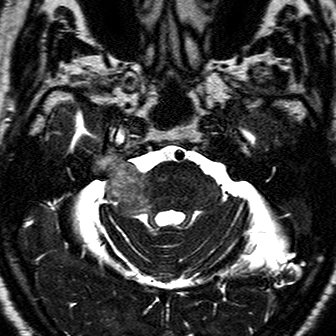
Routine clinical MRI of the inner ear region (axial, 1.5 T), male patient; right side of the patient on the left.
Heavily T2-weighted, slice 28 of 50 (counted upward, 0.7 mm apart).
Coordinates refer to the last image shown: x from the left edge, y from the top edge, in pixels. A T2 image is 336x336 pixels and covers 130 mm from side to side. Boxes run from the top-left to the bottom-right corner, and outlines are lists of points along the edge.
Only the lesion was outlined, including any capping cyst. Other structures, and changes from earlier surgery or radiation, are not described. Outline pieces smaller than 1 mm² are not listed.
There is a right-sided vestibular schwannoma, box {"left": 92, "top": 154, "right": 143, "bottom": 203}. On this slice it is 23 mm along its longest axis and 17 mm across. Compared with the bright fluid it appears gray.
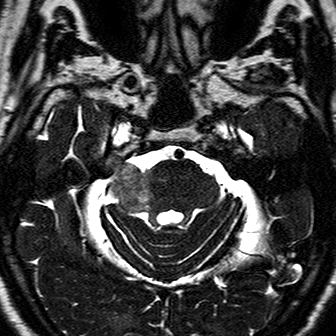
Slice 30 of 50.
Tumor: box {"left": 105, "top": 153, "right": 144, "bottom": 212}. On this slice it is 24 mm along its longest axis and 14 mm across.
These levels pass through the upper part of a right vestibular schwannoma that spans 18 mm from bottom to top.